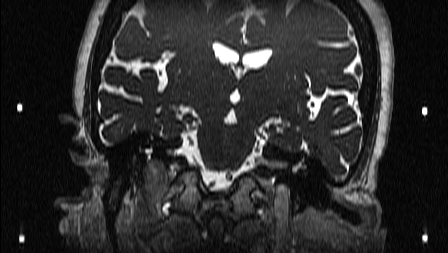
78-year-old woman. Coronal views rebuilt from the axial 3D planning MRI (1.5 T), patient's right on the left.
Coronal view 1/2 (anterior first), high-resolution T2-weighted (CISS).
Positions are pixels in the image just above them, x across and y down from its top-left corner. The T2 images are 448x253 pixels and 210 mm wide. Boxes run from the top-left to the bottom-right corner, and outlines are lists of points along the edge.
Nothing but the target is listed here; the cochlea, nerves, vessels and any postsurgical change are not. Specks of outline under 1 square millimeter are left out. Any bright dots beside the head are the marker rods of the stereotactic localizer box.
Left vestibular schwannoma (acoustic neuroma): box {"x1": 255, "y1": 155, "x2": 287, "y2": 169}. It measures 15 mm from side to side and 6.6 mm from top to bottom in this plane. Compared with the bright fluid it appears gray.
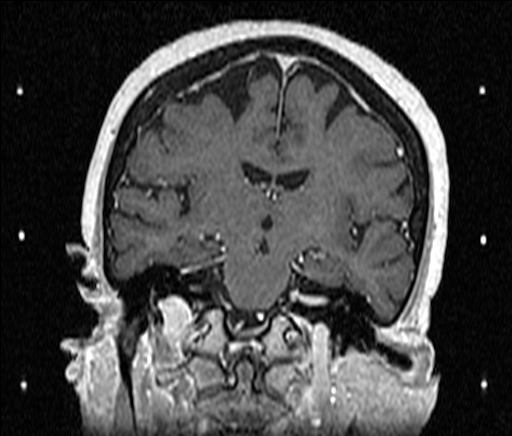
The same plane, contrast-enhanced T1-weighted 3D gradient-echo.
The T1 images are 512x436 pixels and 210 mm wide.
Tumor: box {"x1": 290, "y1": 290, "x2": 327, "y2": 306}. It measures 15 mm from side to side and 6.6 mm from top to bottom in this plane. It enhances and is brighter than brain.
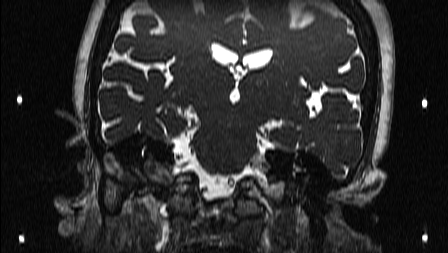
Coronal view 2/2 (anterior first), high-resolution T2-weighted (CISS).
Tumor: box {"x1": 253, "y1": 153, "x2": 270, "y2": 169}. It measures 8 mm from side to side and 7.5 mm from top to bottom in this plane. It is darker than the cerebrospinal fluid.
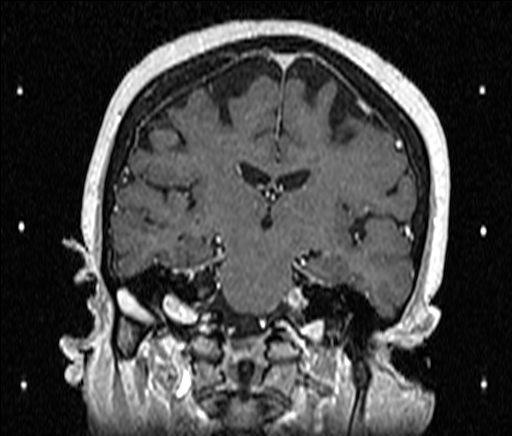
The same plane, contrast-enhanced T1-weighted 3D gradient-echo.
Tumor: box {"x1": 287, "y1": 288, "x2": 307, "y2": 306}. It measures 8.2 mm from side to side and 7.4 mm from top to bottom in this plane. It enhances unevenly, with darker areas inside.
Overall extent on T1: 17 mm transverse, 15 mm anteroposterior, 9 mm craniocaudal. Volume 0.59 cm³.